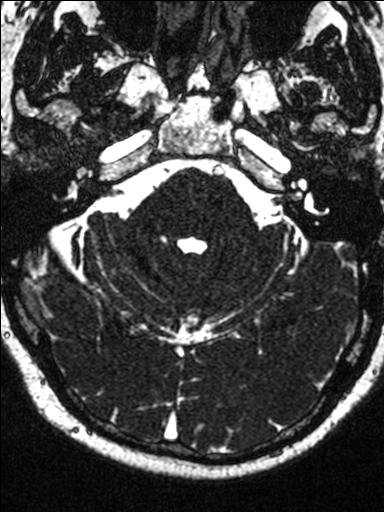
Routine clinical MRI of the inner ear region (axial, 1.5 T), male patient; right side of the patient on the left.
Slice 36 of 64, high-resolution T2-weighted (CISS) (0.6 mm spacing, numbered from below).
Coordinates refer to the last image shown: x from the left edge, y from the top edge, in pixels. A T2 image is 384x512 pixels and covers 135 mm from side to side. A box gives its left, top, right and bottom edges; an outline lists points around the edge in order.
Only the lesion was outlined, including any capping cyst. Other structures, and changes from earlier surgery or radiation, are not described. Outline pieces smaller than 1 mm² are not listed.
Right vestibular schwannoma: box x1=84, y1=179, x2=110, y2=194. It measures 10 x 5.4 mm on this slice (longest diameter and the width at right angles to it). It is darker than the cerebrospinal fluid.
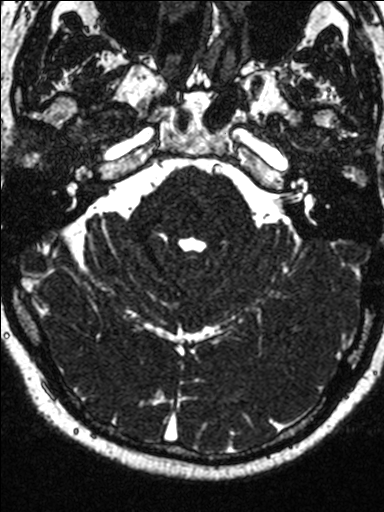
Slice 38 of 64.
Schwannoma, box x1=84, y1=183, x2=108, y2=193. It measures 8.7 x 4.1 mm on this slice (longest diameter and the width at right angles to it).
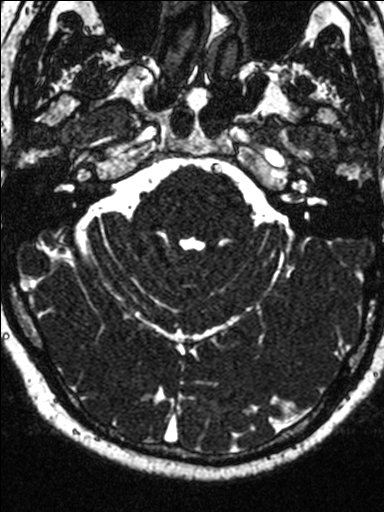
Slice 40 of 64.
Schwannoma, box x1=76, y1=183, x2=111, y2=192. It measures 12 x 4.7 mm on this slice (longest diameter and the width at right angles to it).
Largest axial size 12 x 4.7 mm, craniocaudal extent 4.2 mm, volume 0.11 cm³ (from the T2 outlines on all slices).